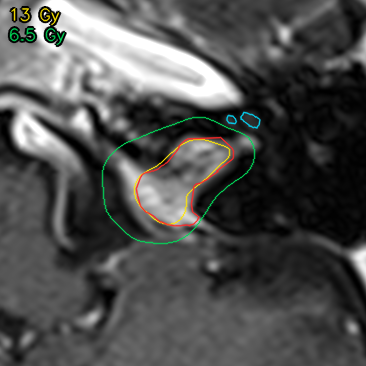
Radiosurgery plan review: outlines and dose lines on magnified axial MRI, field 50 mm wide, radiological orientation. 62-year-old man.
Lower level, contrast-enhanced T1-weighted.
FINDINGS:
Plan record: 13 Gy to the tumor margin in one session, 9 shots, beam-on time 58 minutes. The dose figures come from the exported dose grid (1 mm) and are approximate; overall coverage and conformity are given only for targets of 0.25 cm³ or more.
The red line is the outline of the target, a left vestibular schwannoma. The yellow line is the prescription isodose, 13 Gy, and the green line is half of it, 6.5 Gy. The cyan line outlines the left cochlea. The prescription line covers about 88% of the target on this slice. On this slice the 6.5 Gy line does not reach the cochlea.
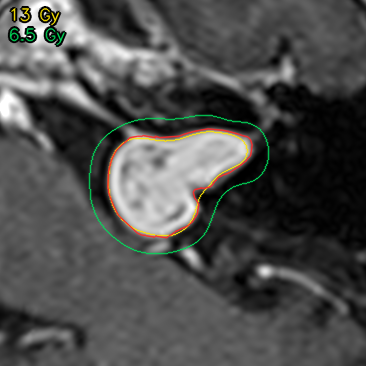
Contrast-enhanced T1-weighted, largest cross-section of the target.
The prescription line covers about 95% of the target on this slice.
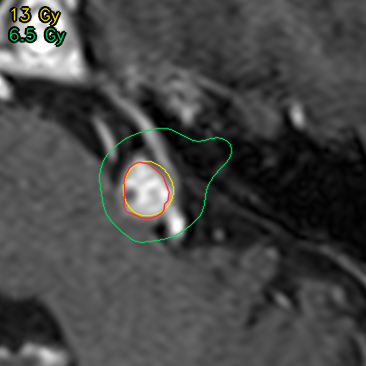
Upper level, contrast-enhanced T1-weighted.
The prescription line covers about 94% of the target on this slice.
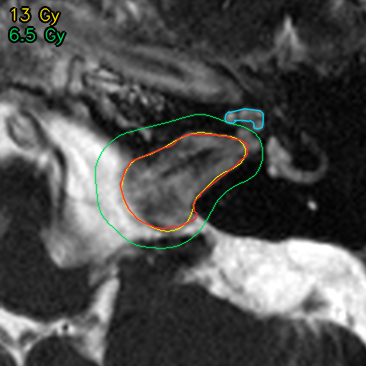
Heavily T2-weighted 3D CISS, level of the cochlea.
The prescription line covers about 98% of the target on this slice. On this slice the 6.5 Gy line does not reach the cochlea.
IMPRESSION:
The 13 Gy line is the 46% isodose (maximum about 29 Gy). It encloses 1.3 cm³ and covers about 94% of the 1.3 cm³ target, with selectivity near 0.96, a Paddick index near 0.90 and a gradient index near 2.6.
Whole-cochlea dose: mean ~4.8 Gy, maximum ~6.9 Gy.